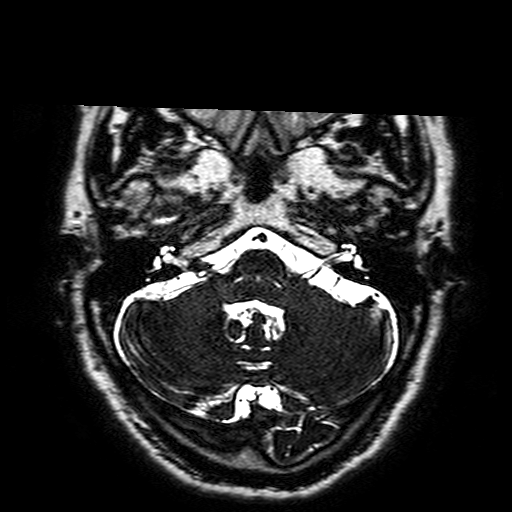
Routine clinical MRI of the inner ear region (axial, 1.5 T), male patient; right side of the patient on the left.
High-resolution T2-weighted (DRIVE) image, slice 33/60 from the bottom; slice spacing 0.6 mm.
Findings:
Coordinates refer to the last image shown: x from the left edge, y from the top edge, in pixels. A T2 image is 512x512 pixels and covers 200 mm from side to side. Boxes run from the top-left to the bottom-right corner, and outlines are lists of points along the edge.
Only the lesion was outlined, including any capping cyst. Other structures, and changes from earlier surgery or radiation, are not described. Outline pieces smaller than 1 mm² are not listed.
Right vestibular schwannoma: box (x1=187 y1=259 x2=211 y2=272). Longest in-plane diameter 9.5 mm, perpendicular width 5.4 mm. It is darker than the cerebrospinal fluid.
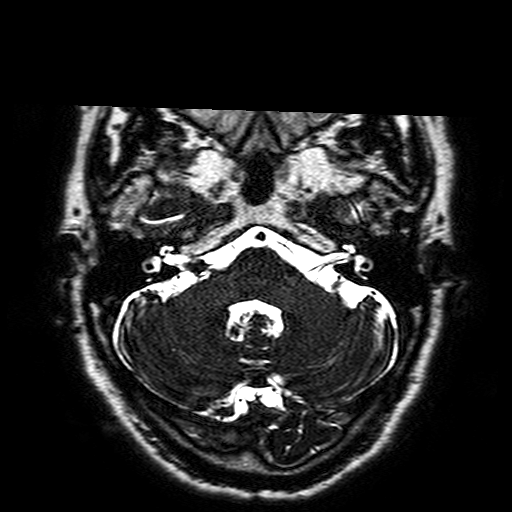
Slice 35 of 60.
Schwannoma, box (x1=183 y1=260 x2=208 y2=276). Longest in-plane diameter 9.8 mm, perpendicular width 6.5 mm.
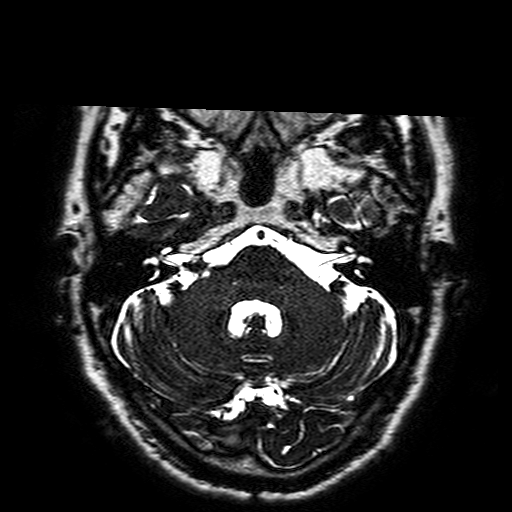
Slice 37 of 60.
Schwannoma, outline (208,263), (204,262), (202,256), (200,256), (199,260), (196,263), (183,262), (182,267), (187,268), (189,271), (191,271), (193,273), (201,273), (208,266). Longest in-plane diameter 10 mm, perpendicular width 6.6 mm. Its signal is lower than that of CSF on this sequence.
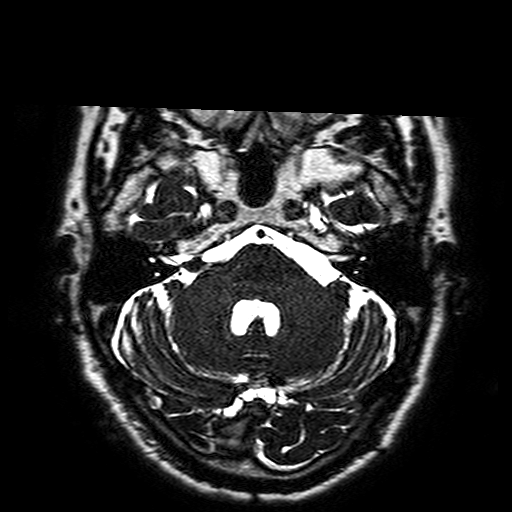
Slice 39 of 60.
Schwannoma, box (x1=182 y1=257 x2=207 y2=272). Longest in-plane diameter 9.8 mm, perpendicular width 6.3 mm.
Impression:
Right vestibular schwannoma, 10 x 6.6 mm at its widest on T2, 7.8 mm craniocaudally; volume 0.21 cm³.